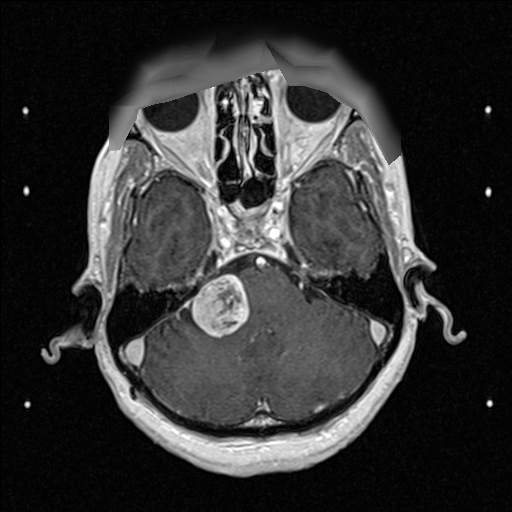
Stereotactic planning MRI (1.5 T), axial, 75-year-old woman. Standard radiological display.
T1-weighted with contrast, slice 43 of 120 (counted upward, 1.5 mm apart).
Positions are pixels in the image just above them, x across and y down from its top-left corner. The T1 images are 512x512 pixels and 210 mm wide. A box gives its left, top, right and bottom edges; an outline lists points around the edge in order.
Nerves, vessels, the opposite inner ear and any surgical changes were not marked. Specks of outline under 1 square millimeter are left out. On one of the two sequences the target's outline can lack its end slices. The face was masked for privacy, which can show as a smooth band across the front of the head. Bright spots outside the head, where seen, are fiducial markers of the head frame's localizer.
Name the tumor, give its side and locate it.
Vestibular schwannoma (acoustic neuroma) on the right, outline [213,337], [206,333], [194,320], [192,312], [194,298], [211,280], [224,275], [234,275], [244,286], [250,310], [249,317], [232,334]. On this slice it is 27 mm along its longest axis and 24 mm across. Enhancement is heterogeneous, with some poorly enhancing parts.
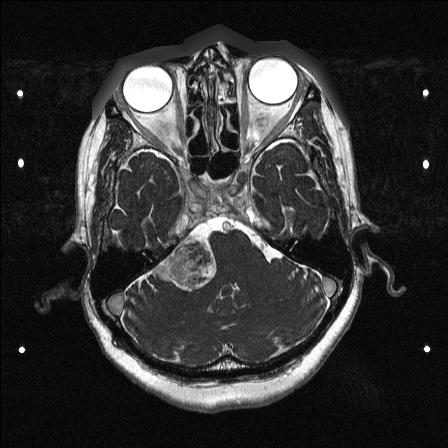
Nearly the same level, thin-slice T2-weighted CISS, slice 32/80.
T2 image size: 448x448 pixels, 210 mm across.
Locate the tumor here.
Tumor: outline [216,272], [213,278], [201,288], [185,291], [178,287], [167,276], [167,259], [179,244], [194,236], [203,236], [212,246]. On this slice it is 27 mm along its longest axis and 24 mm across.
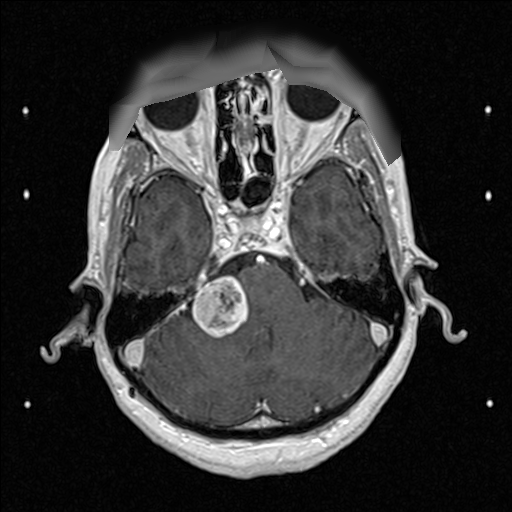
Slice 44 of 120, T1-weighted with contrast.
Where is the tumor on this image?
Tumor: outline [194,298], [208,282], [222,276], [233,276], [240,282], [246,294], [249,308], [247,321], [232,334], [220,338], [212,337], [194,319], [192,312]. On this slice it is 26 mm along its longest axis and 23 mm across. It enhances unevenly, with darker areas inside.
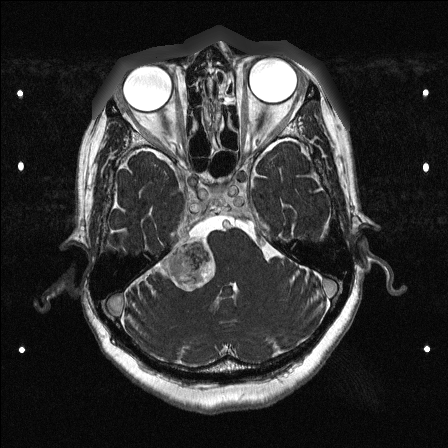
Nearly the same level, thin-slice T2-weighted CISS, slice 33/80.
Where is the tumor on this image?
Tumor: outline [213,254], [216,266], [214,277], [201,288], [185,292], [175,285], [168,276], [166,270], [168,257], [181,243], [192,238], [201,238], [208,243]. On this slice it is 26 mm along its longest axis and 23 mm across.
These levels pass through the middle part of the tumor, which is 22 mm tall in all.